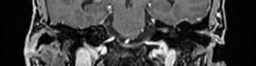
Coronal 1.5 T MRI through the temporal bones and posterior fossa of a male patient; standard radiological display. These are multiplanar reformats.
Slice 9 of 30, contrast-enhanced T1-weighted (0.8 mm spacing, numbered from anterior to posterior).
FINDINGS:
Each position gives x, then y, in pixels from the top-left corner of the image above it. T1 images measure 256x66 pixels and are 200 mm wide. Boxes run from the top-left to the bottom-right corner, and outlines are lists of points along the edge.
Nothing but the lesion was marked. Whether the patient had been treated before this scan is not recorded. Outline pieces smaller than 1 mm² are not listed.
Vestibular schwannoma on the left, box {"x1": 156, "y1": 28, "x2": 169, "y2": 32}. On this slice it is 10 mm along its longest axis and 4 mm across. This is the most anterior slice with a tumor outline.
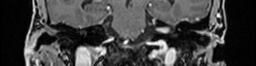
Slice 10 of 30.
Schwannoma, box {"x1": 155, "y1": 27, "x2": 172, "y2": 34}. On this slice it is 13 mm along its longest axis and 6.1 mm across. The lesion enhances.
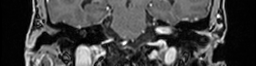
Slice 11 of 30.
Schwannoma, box {"x1": 154, "y1": 25, "x2": 175, "y2": 35}. On this slice it is 16 mm along its longest axis and 7.8 mm across. It enhances unevenly, with darker areas inside.
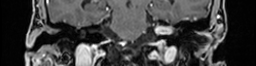
Slice 12 of 30.
Schwannoma, box {"x1": 153, "y1": 23, "x2": 175, "y2": 36}. On this slice it is 17 mm along its longest axis and 10 mm across. It enhances and is brighter than brain.
Impression:
These levels pass through the front part of a left vestibular schwannoma that spans 13 mm from front to back.